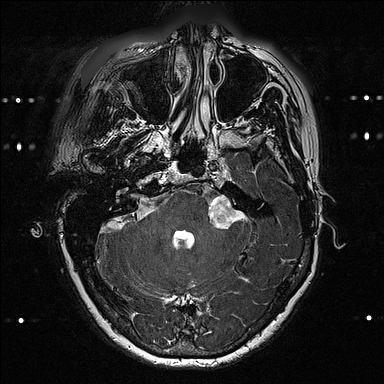
MRI through the posterior fossa, axial plane, 1.5 T. 56-year-old female patient; planning study for stereotactic radiosurgery. Anterior is up and the patient's left is on the viewer's right.
Slice 23 of 40, T2-weighted 3D turbo spin-echo (1.5 mm spacing, numbered from below).
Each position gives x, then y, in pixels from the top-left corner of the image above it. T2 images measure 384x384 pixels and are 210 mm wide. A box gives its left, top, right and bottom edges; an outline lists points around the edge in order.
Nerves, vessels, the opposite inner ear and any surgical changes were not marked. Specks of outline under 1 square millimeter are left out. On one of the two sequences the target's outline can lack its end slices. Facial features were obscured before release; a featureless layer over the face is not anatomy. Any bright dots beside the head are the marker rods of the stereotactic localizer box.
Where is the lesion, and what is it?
There is a left-sided vestibular schwannoma (acoustic neuroma), box (x1=208 y1=196 x2=234 y2=229). Longest in-plane diameter 18 mm, perpendicular width 14 mm.
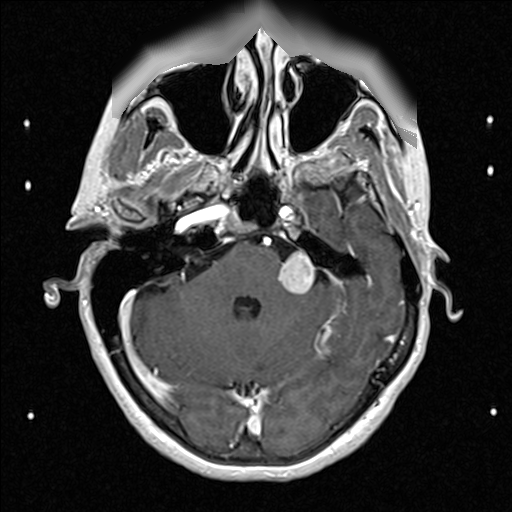
Nearly the same level, post-gadolinium T1-weighted, slice 36/120.
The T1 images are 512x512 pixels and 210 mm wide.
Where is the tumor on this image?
Tumor: box (x1=279 y1=251 x2=314 y2=294). Longest in-plane diameter 18 mm, perpendicular width 14 mm. The lesion enhances fairly homogeneously.
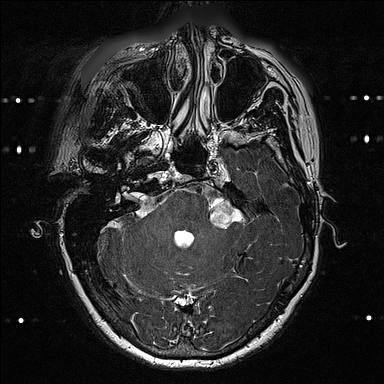
T2-weighted 3D turbo spin-echo, one slice higher (24/40).
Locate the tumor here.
Tumor: box (x1=209 y1=200 x2=233 y2=228). Longest in-plane diameter 16 mm, perpendicular width 13 mm.
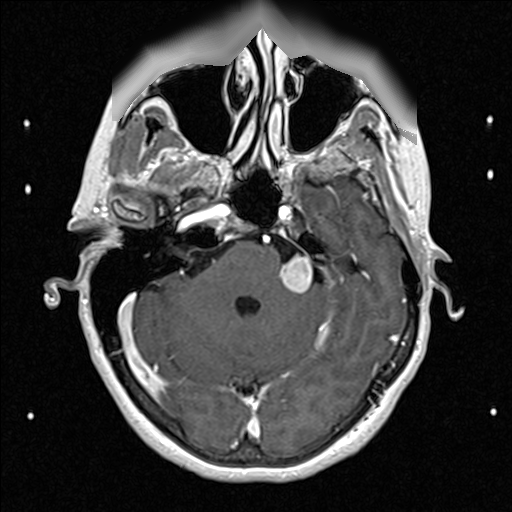
Nearly the same level, post-gadolinium T1-weighted, slice 37/120.
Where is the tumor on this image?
Tumor: box (x1=281 y1=255 x2=312 y2=293). Longest in-plane diameter 16 mm, perpendicular width 13 mm. It enhances strongly and fairly evenly.
These levels pass through the upper part of a left vestibular schwannoma (acoustic neuroma) that spans 16 mm from bottom to top.